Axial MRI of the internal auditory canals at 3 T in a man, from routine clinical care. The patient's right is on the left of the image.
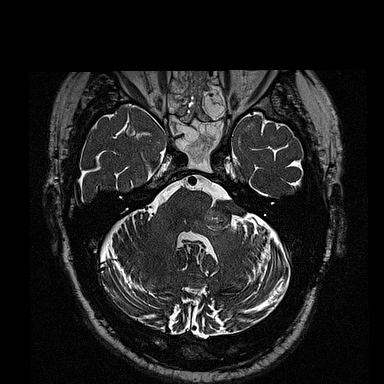
High-resolution T2-weighted (SPACE) image, slice 39/60 from the bottom; slice spacing 0.5 mm.
FINDINGS:
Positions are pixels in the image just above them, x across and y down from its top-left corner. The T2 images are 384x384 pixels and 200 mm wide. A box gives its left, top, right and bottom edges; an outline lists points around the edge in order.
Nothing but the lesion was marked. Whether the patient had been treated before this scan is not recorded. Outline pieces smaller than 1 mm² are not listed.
There is a left-sided vestibular schwannoma (acoustic neuroma), box [204, 200, 246, 230]. It measures 23 x 15 mm on this slice (longest diameter and the width at right angles to it). Compared with the bright fluid it appears gray.
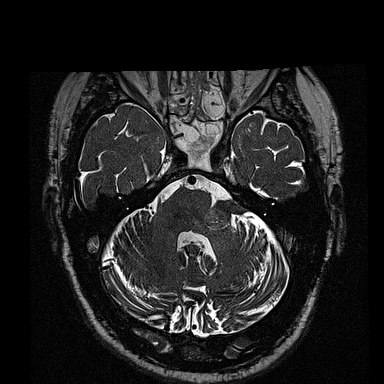
Slice 41 of 60.
The tumor on this image: box [204, 200, 248, 230]. It measures 24 x 15 mm on this slice (longest diameter and the width at right angles to it).
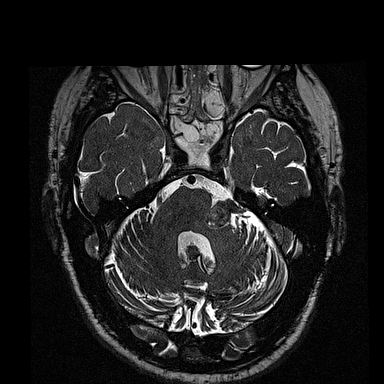
Slice 43 of 60.
The tumor on this image: box [204, 199, 244, 229]. It measures 22 x 14 mm on this slice (longest diameter and the width at right angles to it).
Impression:
The tumor is at its widest on slice 41: 24 x 15 mm. Over all slices it is 21 mm tall, with a volume of 2.9 cm³.